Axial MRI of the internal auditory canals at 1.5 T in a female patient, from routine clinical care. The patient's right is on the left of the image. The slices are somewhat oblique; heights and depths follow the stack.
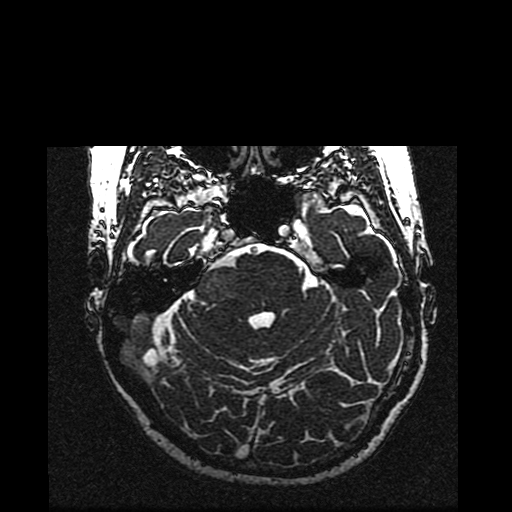
FIESTA image, slice 75/116 from the bottom; slice spacing 0.4 mm.
FINDINGS:
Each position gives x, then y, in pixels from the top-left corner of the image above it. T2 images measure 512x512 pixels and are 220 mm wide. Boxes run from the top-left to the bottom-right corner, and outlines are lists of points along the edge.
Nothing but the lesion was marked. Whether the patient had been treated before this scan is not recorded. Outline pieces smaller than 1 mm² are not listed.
On the patient's right side there is a vestibular schwannoma: box {"x1": 197, "y1": 256, "x2": 237, "y2": 302}. On this slice it is 22 mm along its longest axis and 15 mm across. Compared with the bright fluid it appears gray.
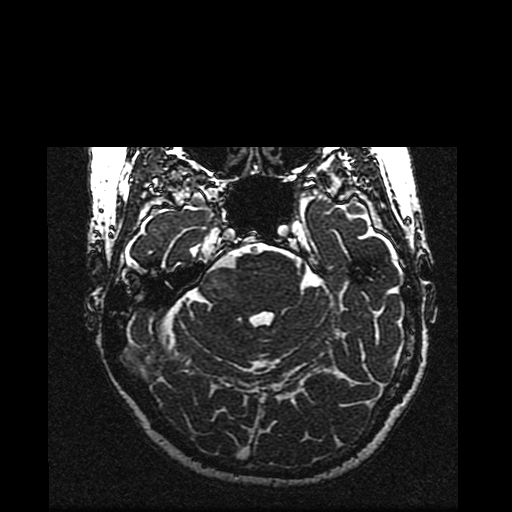
Slice 78 of 116.
Schwannoma, box {"x1": 200, "y1": 255, "x2": 238, "y2": 303}. On this slice it is 22 mm along its longest axis and 15 mm across.
Summary:
These levels pass through the middle part of a right vestibular schwannoma that spans 22 mm from bottom to top.